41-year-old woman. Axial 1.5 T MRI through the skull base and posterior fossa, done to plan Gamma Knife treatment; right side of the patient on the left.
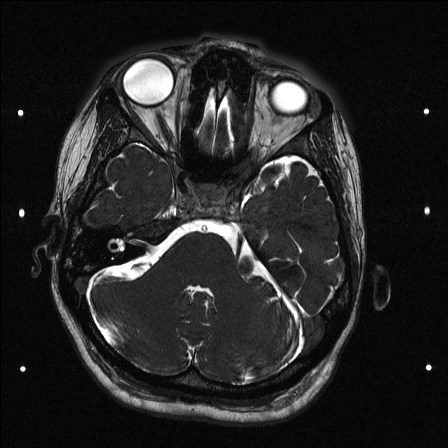
Slice 20 of 80, high-resolution T2-weighted (CISS) (1.5 mm spacing, numbered from below).
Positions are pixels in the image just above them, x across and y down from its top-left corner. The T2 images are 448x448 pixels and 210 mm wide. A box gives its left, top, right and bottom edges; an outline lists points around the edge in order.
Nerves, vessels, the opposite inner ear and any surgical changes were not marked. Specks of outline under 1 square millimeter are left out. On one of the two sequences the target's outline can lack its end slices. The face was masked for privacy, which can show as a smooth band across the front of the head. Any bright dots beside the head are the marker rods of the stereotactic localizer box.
There is a left-sided vestibular schwannoma (acoustic neuroma), box [239, 258, 254, 276]. Longest in-plane diameter 8.9 mm, perpendicular width 7.4 mm. Its signal is lower than that of CSF on this sequence.
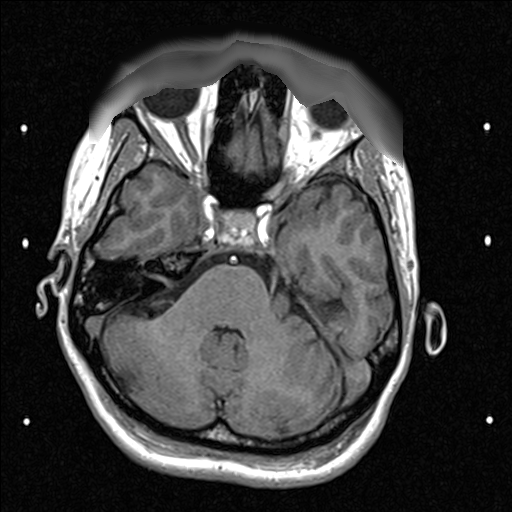
The matching T1-weighted slice (40 of 120).
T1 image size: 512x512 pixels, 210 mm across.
Tumor: box [273, 294, 290, 315]. Longest in-plane diameter 8.9 mm, perpendicular width 7.4 mm.
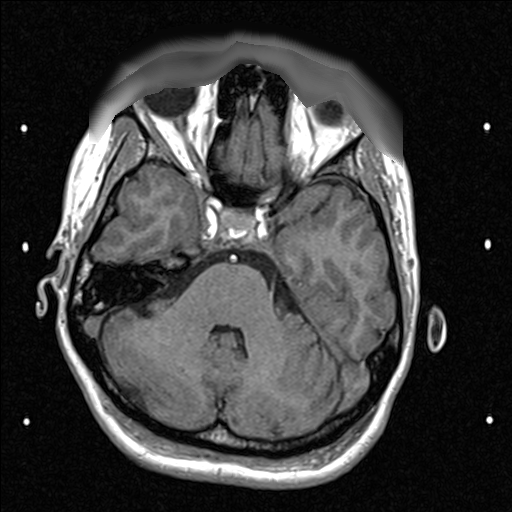
Slice 41 of 120, T1-weighted.
Tumor: box [277, 301, 286, 311]. Longest in-plane diameter 4.7 mm, perpendicular width 3.2 mm. This is the highest slice with a tumor outline.
These levels pass through the upper part of the tumor, which is 10 mm tall in all.